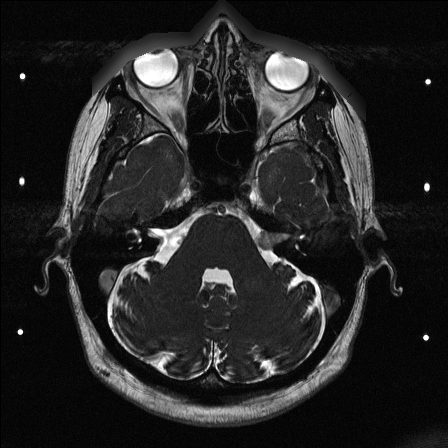
Axial MRI of the head at 1.5 T in a 54-year-old female patient, acquired for Gamma Knife radiosurgery planning. The patient's right is on the left of the image.
Thin-slice T2-weighted CISS image, slice 38/80 from the bottom; slice spacing 1.5 mm.
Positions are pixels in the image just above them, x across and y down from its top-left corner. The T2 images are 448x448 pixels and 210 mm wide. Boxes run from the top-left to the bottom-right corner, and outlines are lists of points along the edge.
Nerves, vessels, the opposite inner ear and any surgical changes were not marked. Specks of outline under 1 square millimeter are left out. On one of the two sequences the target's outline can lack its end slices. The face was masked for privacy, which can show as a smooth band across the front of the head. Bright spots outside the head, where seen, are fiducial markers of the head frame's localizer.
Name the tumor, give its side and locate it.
There is a left-sided vestibular schwannoma, outline (286, 237), (286, 240), (273, 246), (272, 249), (268, 251), (263, 250), (260, 248), (256, 243), (258, 237), (262, 233), (266, 232), (274, 234), (281, 234), (285, 235). It measures 14 x 8.7 mm on this slice (longest diameter and the width at right angles to it). Compared with the bright fluid it appears gray.
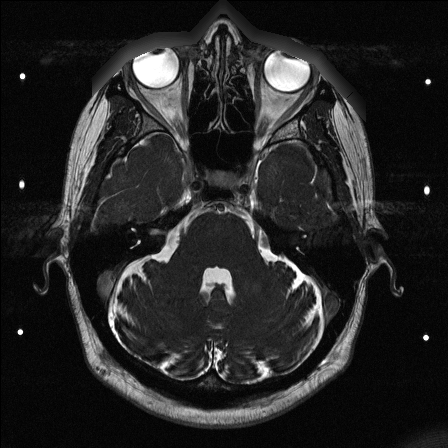
Slice 39 of 80, thin-slice T2-weighted CISS.
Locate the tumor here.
Tumor: outline (270, 245), (268, 248), (263, 248), (259, 241), (262, 235), (267, 235). It measures 6.6 x 5 mm on this slice (longest diameter and the width at right angles to it).
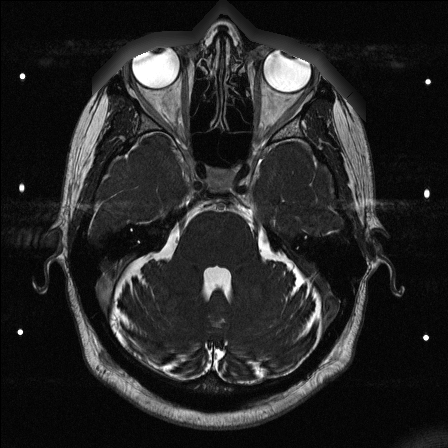
Slice 40 of 80, thin-slice T2-weighted CISS.
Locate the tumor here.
Tumor: box [264, 238, 267, 243]. It measures 2.1 x 1.8 mm on this slice (longest diameter and the width at right angles to it).
These levels pass through the upper part of the tumor, which is 10 mm tall in all.